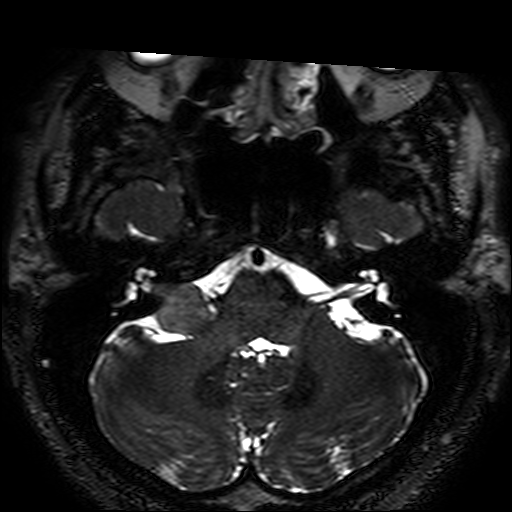
Axial 3 T MRI through the temporal bones and posterior fossa of a man; standard radiological display.
High-resolution T2-weighted (DRIVE), slice 34 of 75 (counted upward, 0.5 mm apart).
FINDINGS:
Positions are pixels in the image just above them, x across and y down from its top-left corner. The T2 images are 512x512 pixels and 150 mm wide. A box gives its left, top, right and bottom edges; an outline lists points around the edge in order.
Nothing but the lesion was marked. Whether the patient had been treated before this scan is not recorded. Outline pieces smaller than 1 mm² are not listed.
Right vestibular schwannoma (acoustic neuroma): box (x1=151 y1=283 x2=217 y2=334). On this slice it is 21 mm along its longest axis and 16 mm across. It is darker than the cerebrospinal fluid.
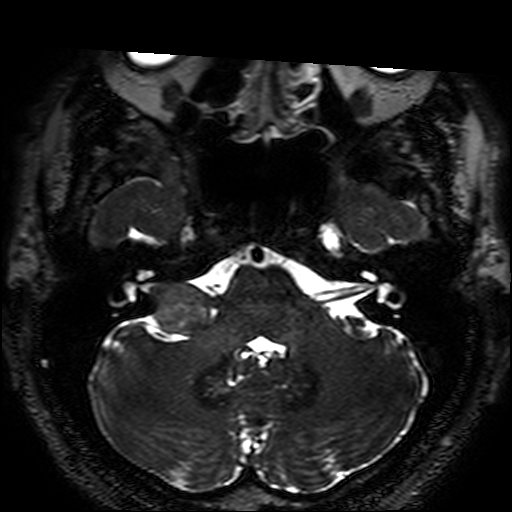
1 mm higher: slice 36/75.
The tumor on this image: box (x1=148 y1=282 x2=216 y2=333). On this slice it is 21 mm along its longest axis and 16 mm across. Its signal is lower than that of CSF on this sequence.
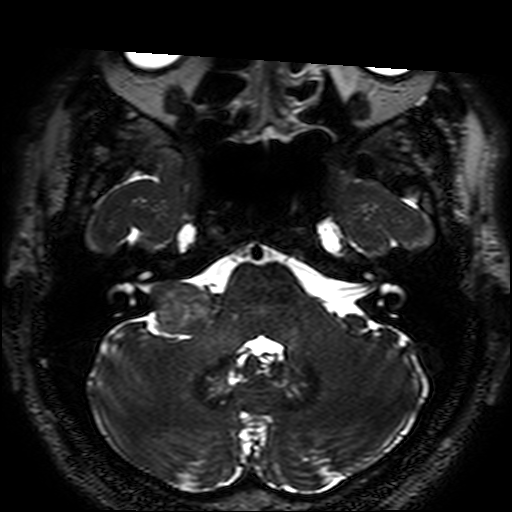
1 mm higher: slice 38/75.
The tumor on this image: box (x1=150 y1=281 x2=213 y2=335). On this slice it is 20 mm along its longest axis and 17 mm across. It is darker than the cerebrospinal fluid.
Summary:
These levels pass through the lower part of a right vestibular schwannoma (acoustic neuroma) that spans 16 mm from bottom to top.